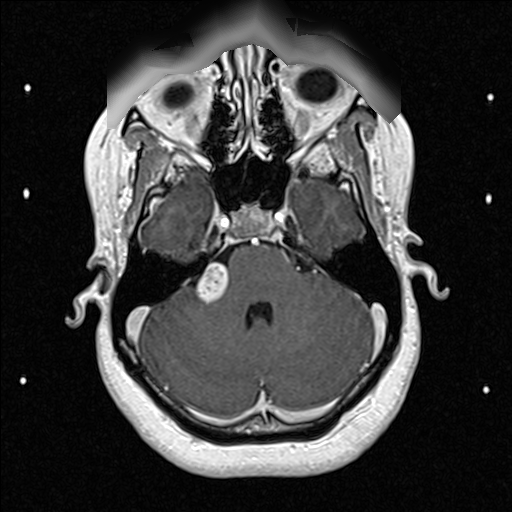
Stereotactic planning MRI (1.5 T), axial, 38-year-old female patient. Standard radiological display.
Post-gadolinium T1-weighted, slice 43 of 120 (counted upward, 1.5 mm apart).
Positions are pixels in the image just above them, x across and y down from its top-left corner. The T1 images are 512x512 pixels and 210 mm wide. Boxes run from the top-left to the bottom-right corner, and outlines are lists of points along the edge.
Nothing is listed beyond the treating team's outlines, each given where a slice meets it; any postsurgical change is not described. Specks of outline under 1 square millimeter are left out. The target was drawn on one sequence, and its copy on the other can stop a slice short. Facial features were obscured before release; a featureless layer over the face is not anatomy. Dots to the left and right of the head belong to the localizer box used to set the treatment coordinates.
On the patient's right side there is an acoustic neuroma (vestibular schwannoma): box {"x1": 197, "y1": 263, "x2": 228, "y2": 302}. On this slice it is 17 mm along its longest axis and 11 mm across. It is bright after contrast.
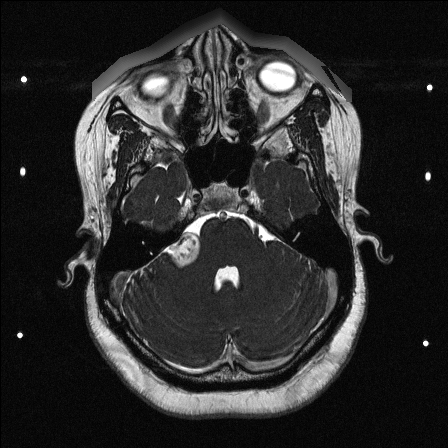
Nearly the same level, heavily T2-weighted 3D CISS, slice 34/80.
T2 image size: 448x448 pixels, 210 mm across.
Tumor: box {"x1": 172, "y1": 232, "x2": 200, "y2": 267}. On this slice it is 17 mm along its longest axis and 11 mm across.
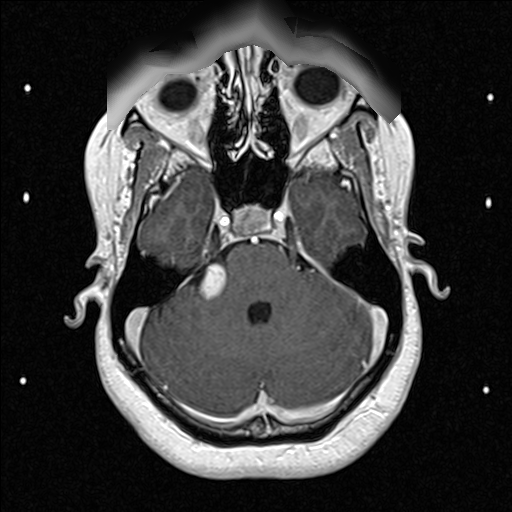
Post-gadolinium T1-weighted, one slice higher (44/120).
Tumor: box {"x1": 201, "y1": 264, "x2": 226, "y2": 299}. On this slice it is 15 mm along its longest axis and 9.1 mm across. The lesion enhances fairly homogeneously.
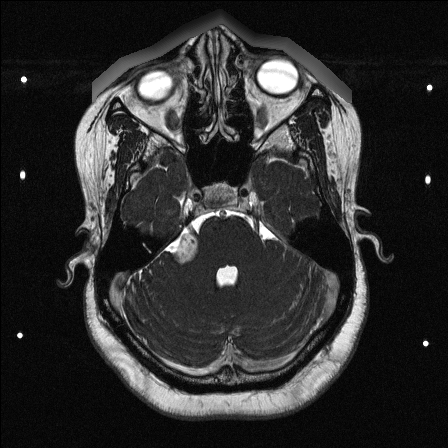
Nearly the same level, heavily T2-weighted 3D CISS, slice 35/80.
Tumor: box {"x1": 176, "y1": 233, "x2": 198, "y2": 264}. On this slice it is 15 mm along its longest axis and 9.1 mm across.
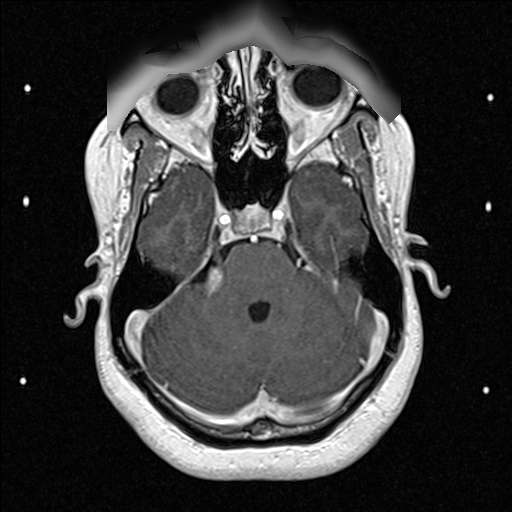
Post-gadolinium T1-weighted, one slice higher (45/120).
Tumor: box {"x1": 208, "y1": 269, "x2": 222, "y2": 292}. On this slice it is 9.6 mm along its longest axis and 5.1 mm across. This slice clips the upper edge of the tumor.
These levels pass through the upper part of a right acoustic neuroma (vestibular schwannoma) that spans 16 mm from bottom to top.